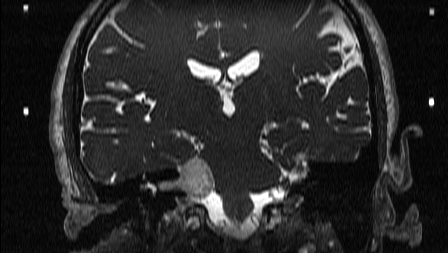
58-year-old male patient. Coronal views rebuilt from the axial 3D planning MRI (1.5 T), patient's right on the left.
Coronal view 1/3 (anterior first), heavily T2-weighted 3D CISS.
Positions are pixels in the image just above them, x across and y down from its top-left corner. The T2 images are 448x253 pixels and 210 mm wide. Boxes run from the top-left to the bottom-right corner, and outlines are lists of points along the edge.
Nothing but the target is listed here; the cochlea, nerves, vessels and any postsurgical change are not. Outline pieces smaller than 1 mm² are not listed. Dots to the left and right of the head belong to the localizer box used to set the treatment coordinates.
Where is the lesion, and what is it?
There is a right-sided vestibular schwannoma, box {"x1": 159, "y1": 158, "x2": 215, "y2": 200}. Transverse 26 mm, craniocaudal 20 mm in this plane. Its signal is lower than that of CSF on this sequence.
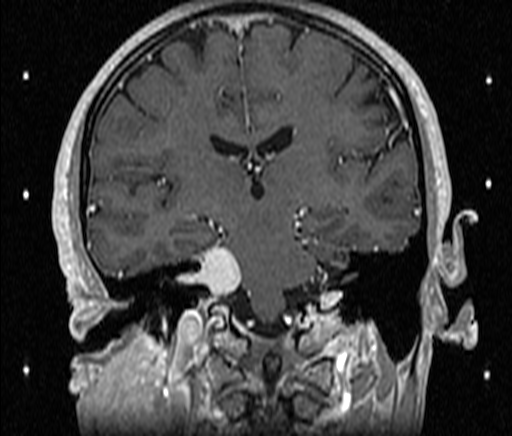
T1-weighted with contrast, same coronal plane.
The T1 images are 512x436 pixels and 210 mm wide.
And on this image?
Schwannoma, box {"x1": 178, "y1": 247, "x2": 242, "y2": 296}. Transverse 26 mm, craniocaudal 20 mm in this plane. It enhances strongly and fairly evenly.
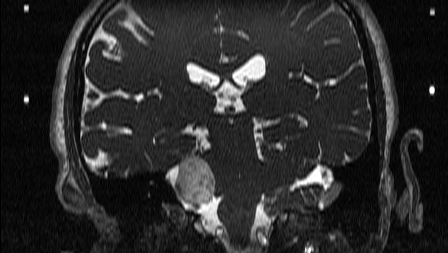
Coronal view 2/3 (anterior first), heavily T2-weighted 3D CISS.
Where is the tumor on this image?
Schwannoma, box {"x1": 175, "y1": 154, "x2": 215, "y2": 206}. Transverse 19 mm, craniocaudal 24 mm in this plane.
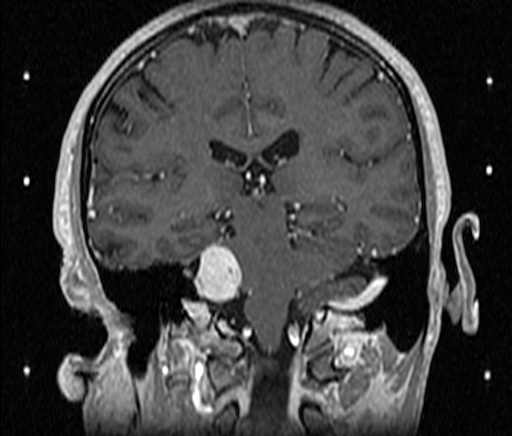
T1-weighted with contrast, same coronal plane.
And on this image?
Schwannoma, box {"x1": 196, "y1": 244, "x2": 242, "y2": 302}. Transverse 19 mm, craniocaudal 24 mm in this plane. The lesion enhances fairly homogeneously.
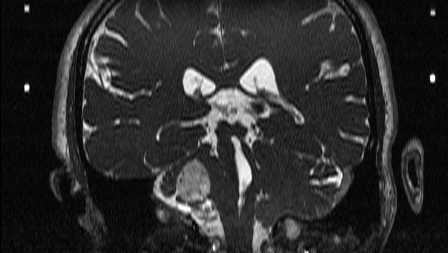
Coronal view 3/3 (anterior first), heavily T2-weighted 3D CISS.
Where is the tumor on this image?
Schwannoma, box {"x1": 177, "y1": 159, "x2": 210, "y2": 202}. Transverse 15 mm, craniocaudal 20 mm in this plane.
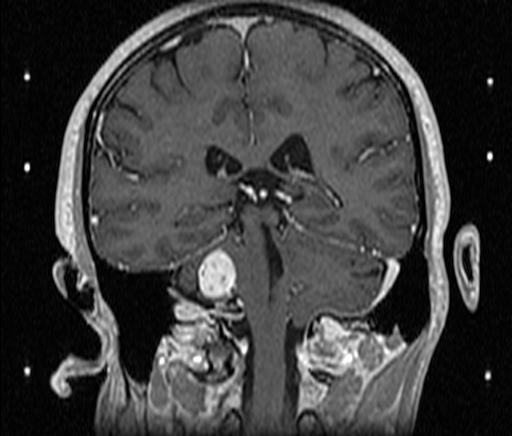
T1-weighted with contrast, same coronal plane.
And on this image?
Schwannoma, box {"x1": 198, "y1": 249, "x2": 236, "y2": 298}. Transverse 16 mm, craniocaudal 20 mm in this plane.
Overall extent on T1: 29 mm transverse, 24 mm anteroposterior, 24 mm craniocaudal. Volume 5.7 cm³.